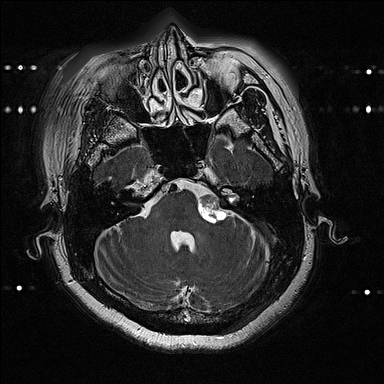
Axial MRI of the head at 1.5 T in a 58-year-old female patient, acquired for Gamma Knife radiosurgery planning. The patient's right is on the left of the image.
Thin-slice T2-weighted TSE image, slice 20/40 from the bottom; slice spacing 1.5 mm.
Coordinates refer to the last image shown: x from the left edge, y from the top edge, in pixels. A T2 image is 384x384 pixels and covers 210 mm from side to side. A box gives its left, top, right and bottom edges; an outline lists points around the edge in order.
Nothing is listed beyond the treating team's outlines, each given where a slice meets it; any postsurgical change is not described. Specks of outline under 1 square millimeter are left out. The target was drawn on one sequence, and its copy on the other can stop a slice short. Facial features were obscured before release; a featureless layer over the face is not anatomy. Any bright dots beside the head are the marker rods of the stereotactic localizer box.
Left vestibular schwannoma: 2 parts, box {"x1": 197, "y1": 194, "x2": 226, "y2": 222}; box {"x1": 228, "y1": 192, "x2": 238, "y2": 203}.
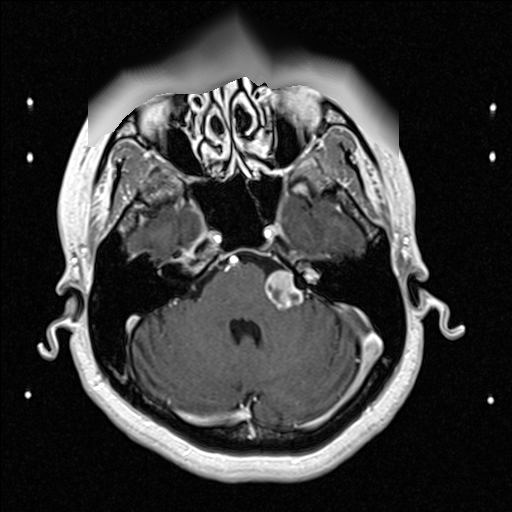
The matching contrast-enhanced T1-weighted 3D gradient-echo slice (33 of 120).
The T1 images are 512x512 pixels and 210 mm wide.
The tumor on this image: 2 parts, box {"x1": 265, "y1": 270, "x2": 304, "y2": 308}; box {"x1": 303, "y1": 267, "x2": 320, "y2": 284}. Enhancement is heterogeneous, with some poorly enhancing parts.
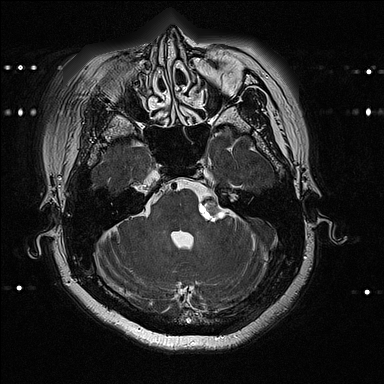
Thin-slice T2-weighted TSE, one slice higher (21/40).
The tumor on this image: box {"x1": 198, "y1": 195, "x2": 222, "y2": 219}. Longest in-plane diameter 14 mm, perpendicular width 11 mm.
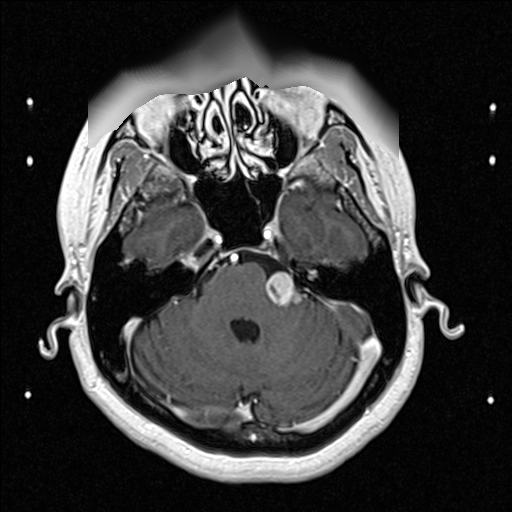
The matching contrast-enhanced T1-weighted 3D gradient-echo slice (34 of 120).
The tumor on this image: 2 parts, box {"x1": 265, "y1": 272, "x2": 301, "y2": 306}; box {"x1": 308, "y1": 270, "x2": 317, "y2": 280}. It enhances and is brighter than brain.
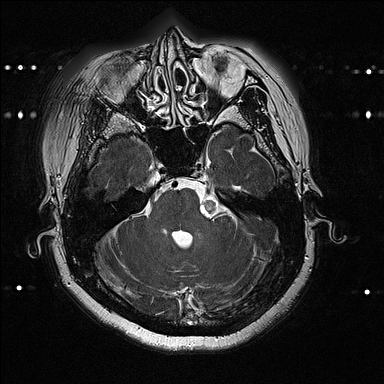
Thin-slice T2-weighted TSE, one slice higher (22/40).
The tumor on this image: box {"x1": 200, "y1": 196, "x2": 218, "y2": 216}. Longest in-plane diameter 11 mm, perpendicular width 9.5 mm.
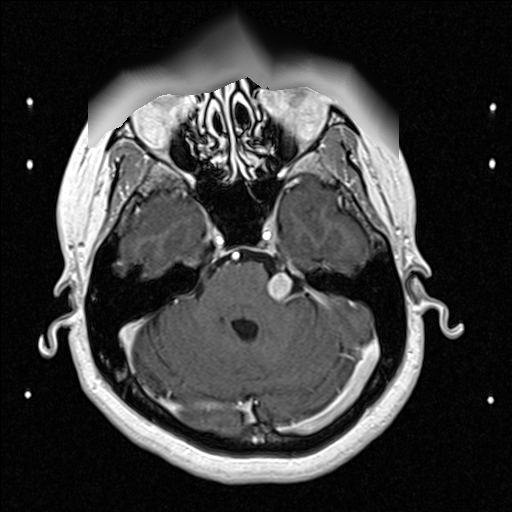
The matching contrast-enhanced T1-weighted 3D gradient-echo slice (35 of 120).
The tumor on this image: box {"x1": 268, "y1": 272, "x2": 292, "y2": 302}. Longest in-plane diameter 12 mm, perpendicular width 10 mm.
These levels pass through the upper part of a left vestibular schwannoma that spans 21 mm from bottom to top.